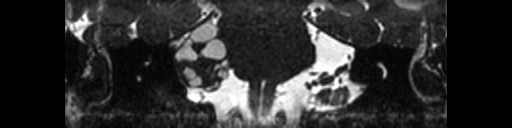
Routine clinical MRI of the inner ear region (coronal, 1.5 T), male patient; right side of the patient on the left. The slices were reformatted from a 3D acquisition.
CISS, slice 43 of 75 (counted from the front, 0.4 mm apart).
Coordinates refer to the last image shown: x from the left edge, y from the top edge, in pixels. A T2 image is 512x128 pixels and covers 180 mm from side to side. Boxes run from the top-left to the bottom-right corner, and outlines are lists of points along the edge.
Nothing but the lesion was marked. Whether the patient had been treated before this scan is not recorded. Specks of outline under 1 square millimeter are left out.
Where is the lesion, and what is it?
Right acoustic neuroma (vestibular schwannoma): box {"x1": 169, "y1": 23, "x2": 229, "y2": 92}. It measures 24 x 21 mm on this slice (longest diameter and the width at right angles to it). Compared with the bright fluid it appears gray.
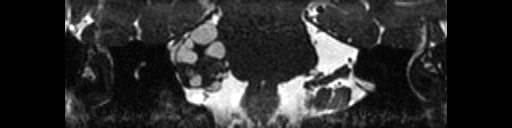
1.2 mm further back: slice 46/75.
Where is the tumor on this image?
Schwannoma, box {"x1": 169, "y1": 23, "x2": 229, "y2": 92}. It measures 25 x 21 mm on this slice (longest diameter and the width at right angles to it).
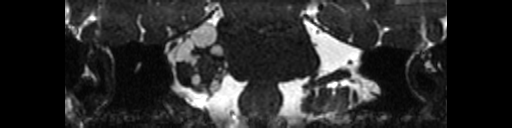
1.2 mm further back: slice 49/75.
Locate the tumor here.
Schwannoma, box {"x1": 169, "y1": 24, "x2": 229, "y2": 92}. It measures 24 x 21 mm on this slice (longest diameter and the width at right angles to it). Its signal is lower than that of CSF on this sequence.
These levels pass through the middle part of a right acoustic neuroma (vestibular schwannoma) that spans 24 mm from front to back.